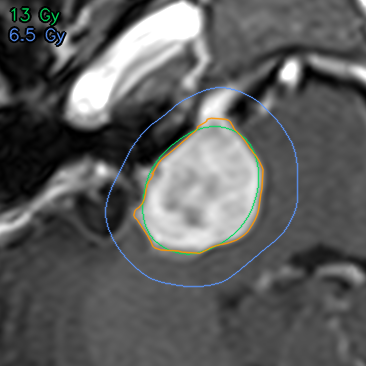
Gamma Knife treatment plan for a 54-year-old woman, shown on enlarged axial MRI (50 mm across). The patient's right is on the left of the image.
Contrast-enhanced T1-weighted 3D gradient-echo, lower part of the target.
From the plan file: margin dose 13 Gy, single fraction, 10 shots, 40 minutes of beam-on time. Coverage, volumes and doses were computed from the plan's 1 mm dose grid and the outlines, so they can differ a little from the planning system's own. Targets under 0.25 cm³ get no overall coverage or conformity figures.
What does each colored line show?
Orange: the target, a right vestibular schwannoma. Green: the 13 Gy prescription isodose line. Blue: the 6.5 Gy line, half the prescription. On this slice about 92% of the target is inside the prescription isodose.
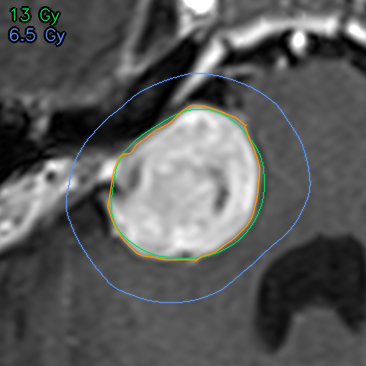
Contrast-enhanced T1-weighted 3D gradient-echo, largest cross-section of the target.
On this slice about 97% of the target is inside the prescription isodose.
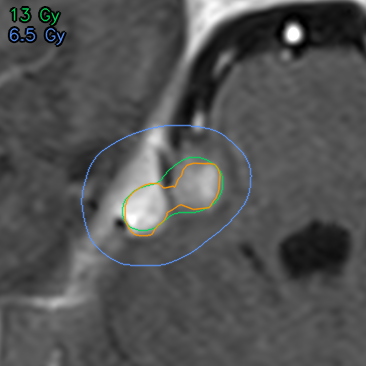
Upper level, contrast-enhanced T1-weighted 3D gradient-echo.
On this slice about 98% of the target is inside the prescription isodose.
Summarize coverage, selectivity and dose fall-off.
The 13 Gy line is the 42% isodose (maximum about 31 Gy). It encloses 4.8 cm³ and covers about 95% of the 4.7 cm³ target, with selectivity near 0.92, a Paddick index near 0.88 and a gradient index near 2.6.